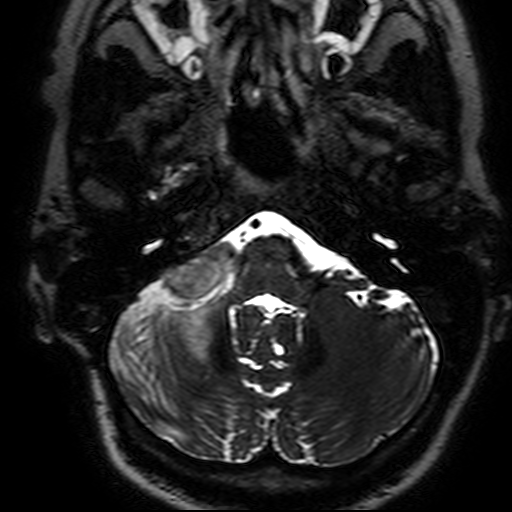
Routine MRI of the internal auditory meatuses and cerebellopontine angles, axial plane, 3 T, female patient. The patient's left is on the viewer's right. The slices are somewhat oblique; heights and depths follow the stack.
T2-weighted 3D DRIVE, slice 37 of 76 (counted upward, 0.5 mm apart).
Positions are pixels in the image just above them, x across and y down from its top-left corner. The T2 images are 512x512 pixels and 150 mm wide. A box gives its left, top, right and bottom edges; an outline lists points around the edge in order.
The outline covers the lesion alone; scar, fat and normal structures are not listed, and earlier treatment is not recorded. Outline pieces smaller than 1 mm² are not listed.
There is a right-sided acoustic neuroma (vestibular schwannoma), outline [238,251], [228,241], [209,246], [199,255], [163,273], [162,286], [168,288], [178,298], [199,299], [221,285], [226,277], [236,270], [239,264]. Longest in-plane diameter 24 mm, perpendicular width 13 mm. Compared with the bright fluid it appears gray.
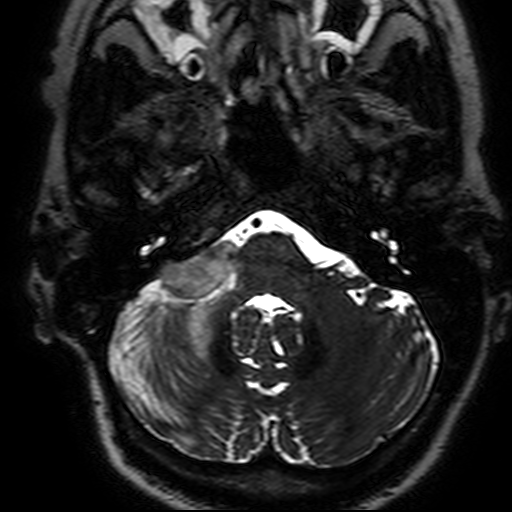
1 mm higher: slice 39/76.
The tumor on this image: outline [242,251], [230,240], [221,241], [189,259], [165,263], [160,280], [174,296], [181,298], [208,296], [240,270]. Longest in-plane diameter 25 mm, perpendicular width 14 mm. It is darker than the cerebrospinal fluid.
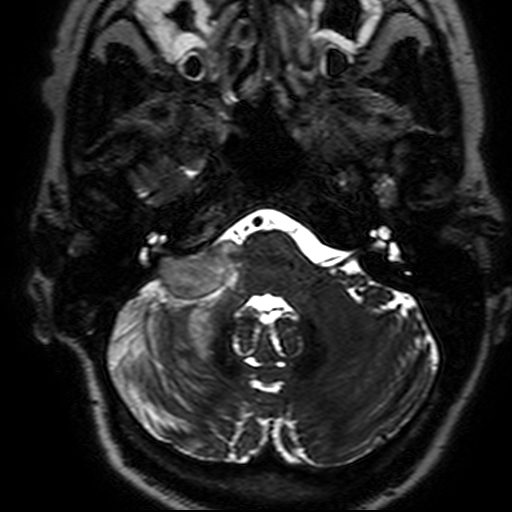
1 mm higher: slice 41/76.
The tumor on this image: outline [243,249], [232,240], [223,240], [197,255], [181,259], [161,258], [159,278], [174,297], [179,299], [206,297], [220,289], [242,266], [245,256]. Longest in-plane diameter 26 mm, perpendicular width 15 mm.
These levels pass through the lower part of the tumor, which is 18 mm tall in all.